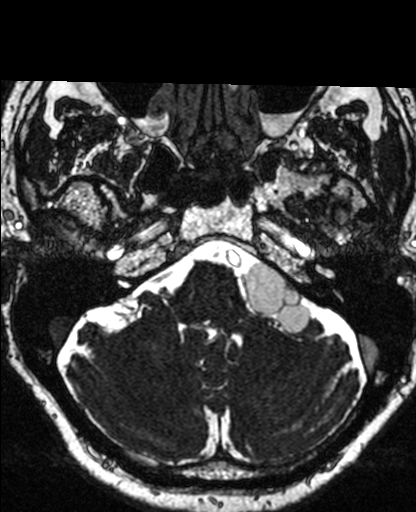
Axial 1.5 T MRI through the temporal bones and posterior fossa of a male patient; standard radiological display.
CISS, slice 29 of 64 (counted upward, 0.7 mm apart).
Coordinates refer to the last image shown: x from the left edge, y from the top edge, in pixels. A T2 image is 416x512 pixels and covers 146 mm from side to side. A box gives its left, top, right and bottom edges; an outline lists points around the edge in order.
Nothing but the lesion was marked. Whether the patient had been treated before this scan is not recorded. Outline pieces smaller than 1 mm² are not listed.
Left vestibular schwannoma: box left=243, top=262, right=310, bottom=333. Longest in-plane diameter 29 mm, perpendicular width 18 mm. It is darker than the cerebrospinal fluid.
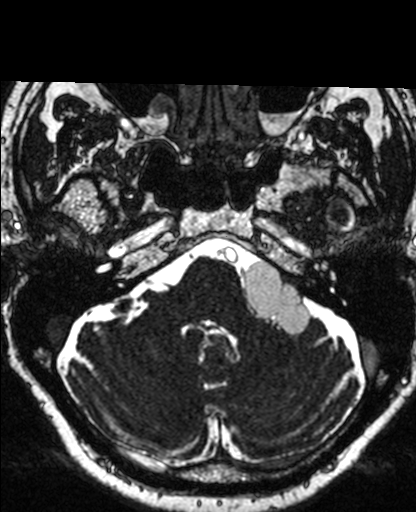
Slice 31 of 64, 1.4 mm higher.
Tumor: box left=242, top=261, right=310, bottom=336. Longest in-plane diameter 31 mm, perpendicular width 21 mm. It is darker than the cerebrospinal fluid.
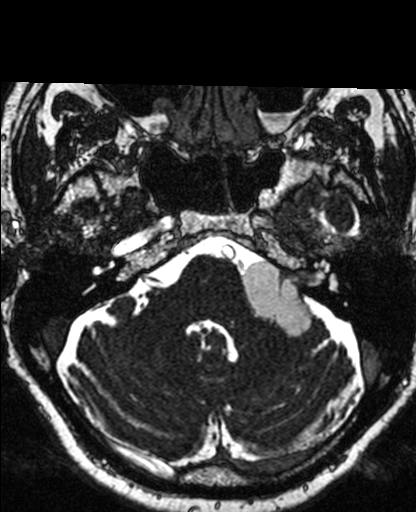
Slice 33 of 64, 1.4 mm higher.
Tumor: box left=242, top=262, right=313, bottom=339. Longest in-plane diameter 31 mm, perpendicular width 25 mm.
These levels pass through the middle part of the tumor, which is 22 mm tall in all.